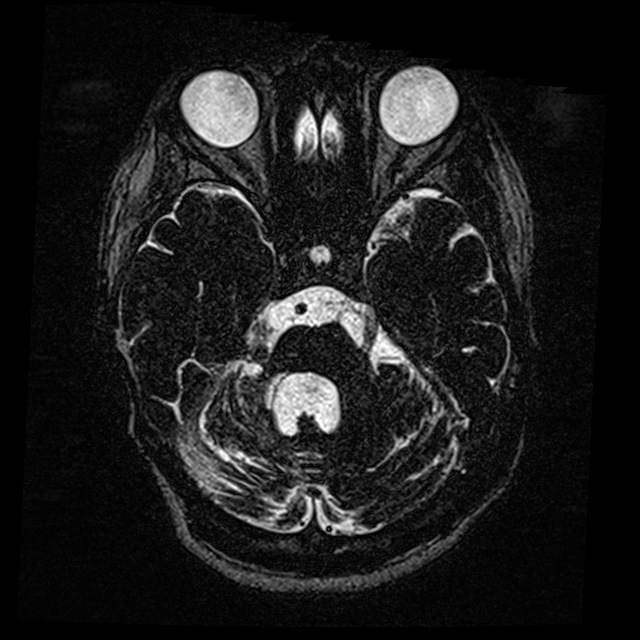
Axial 1.5 T MRI through the temporal bones and posterior fossa of a male patient; standard radiological display. The slices are somewhat oblique; heights and depths follow the stack.
High-resolution T2-weighted (SPACE) image, slice 46/72 from the bottom; slice spacing 0.6 mm.
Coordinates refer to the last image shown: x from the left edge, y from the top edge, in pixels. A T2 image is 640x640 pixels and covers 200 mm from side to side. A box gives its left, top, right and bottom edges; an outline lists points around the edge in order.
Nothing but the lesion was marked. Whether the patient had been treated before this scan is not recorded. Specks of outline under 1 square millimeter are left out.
Right vestibular schwannoma: outline (x=248, y=331), (x=248, y=333), (x=244, y=336), (x=244, y=342), (x=248, y=347), (x=248, y=350), (x=246, y=352), (x=246, y=356), (x=250, y=357), (x=251, y=359), (x=253, y=359), (x=257, y=362), (x=265, y=362), (x=268, y=358), (x=268, y=352), (x=266, y=350), (x=265, y=337), (x=262, y=334), (x=258, y=334), (x=253, y=331). On this slice it is 11 mm along its longest axis and 8 mm across. Its signal is lower than that of CSF on this sequence.
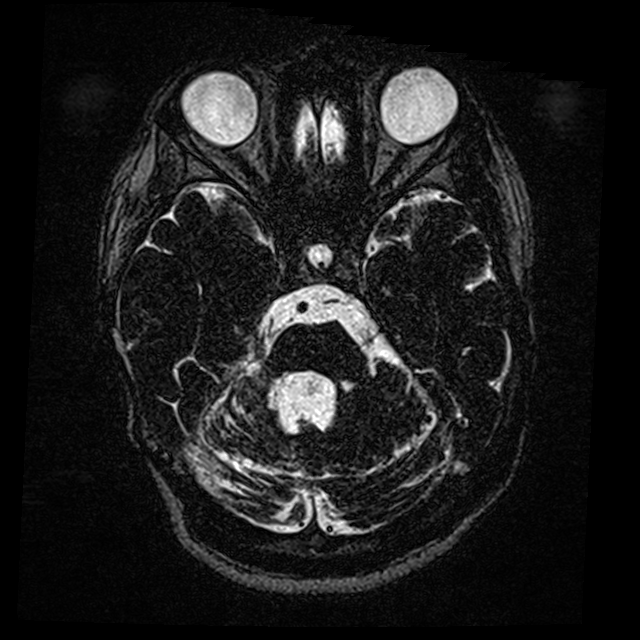
Slice 48 of 72, 1.2 mm higher.
Schwannoma, box x1=255, y1=342, x2=266, y2=361. On this slice it is 6.2 mm along its longest axis and 4.1 mm across. The tumor's outline ends on this slice.
These levels pass through the upper part of the tumor, which is 13 mm tall in all.